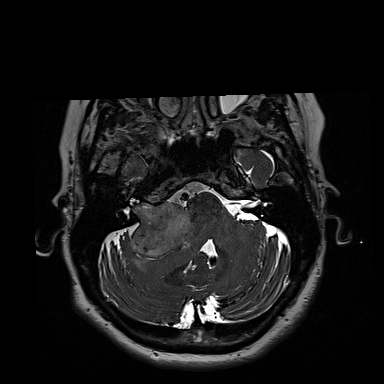
Axial 3 T MRI through the temporal bones and posterior fossa of a female patient; standard radiological display.
Slice 44 of 88, high-resolution T2-weighted (SPACE) (0.5 mm spacing, numbered from below).
FINDINGS:
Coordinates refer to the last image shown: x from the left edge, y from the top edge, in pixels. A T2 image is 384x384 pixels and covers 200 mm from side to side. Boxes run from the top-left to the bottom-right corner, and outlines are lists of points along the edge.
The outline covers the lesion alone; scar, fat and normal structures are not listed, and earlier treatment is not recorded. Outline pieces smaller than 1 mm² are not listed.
On the patient's right side there is a vestibular schwannoma: outline (135,205), (134,213), (141,222), (132,224), (128,228), (128,234), (138,254), (160,257), (171,249), (190,247), (193,244), (195,223), (185,208), (175,202), (162,202), (157,206), (148,202). On this slice it is 36 mm along its longest axis and 33 mm across. Its signal is lower than that of CSF on this sequence.
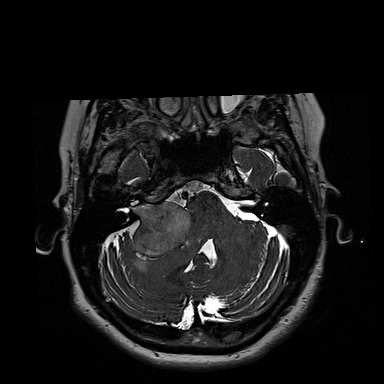
1 mm higher: slice 46/88.
The tumor on this image: outline (184,207), (177,203), (165,202), (162,205), (146,204), (133,209), (139,220), (131,226), (130,236), (139,259), (146,260), (149,257), (164,256), (185,242), (191,229), (191,219). On this slice it is 36 mm along its longest axis and 32 mm across.
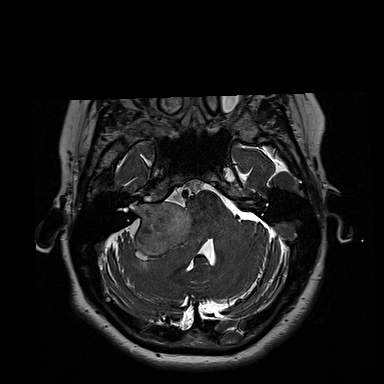
1 mm higher: slice 48/88.
The tumor on this image: outline (192,212), (172,202), (137,205), (133,212), (140,215), (140,218), (129,228), (129,234), (136,245), (136,256), (147,260), (165,255), (172,247), (185,243), (192,236), (194,229). On this slice it is 37 mm along its longest axis and 31 mm across.
IMPRESSION:
These levels pass through the middle part of a right vestibular schwannoma that spans 34 mm from bottom to top.